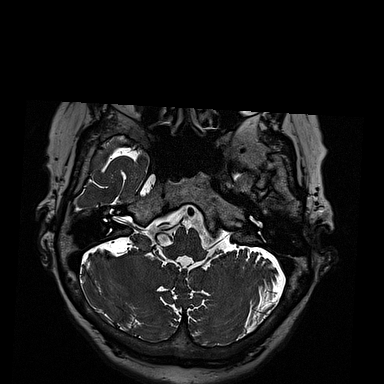
Axial 3 T MRI through the temporal bones and posterior fossa of a female patient; standard radiological display.
Slice 23 of 60, high-resolution T2-weighted (SPACE) (0.5 mm spacing, numbered from below).
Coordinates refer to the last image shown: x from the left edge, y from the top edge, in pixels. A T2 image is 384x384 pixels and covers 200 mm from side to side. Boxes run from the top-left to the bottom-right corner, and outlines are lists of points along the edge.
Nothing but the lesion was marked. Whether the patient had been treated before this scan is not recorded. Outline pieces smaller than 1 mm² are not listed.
Left vestibular schwannoma: box (x1=236 y1=223 x2=242 y2=227). On this slice it is 3.7 mm along its longest axis and 2.8 mm across. The tumor's outline begins on this slice and continues upward.
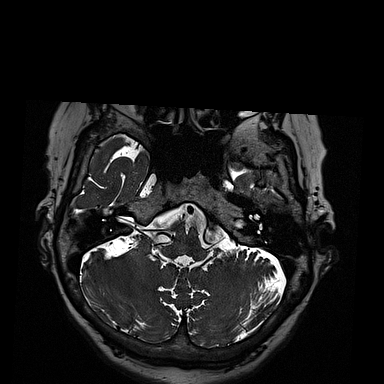
Slice 25 of 60.
Tumor: box (x1=234 y1=219 x2=246 y2=230). On this slice it is 6.9 mm along its longest axis and 6.4 mm across.
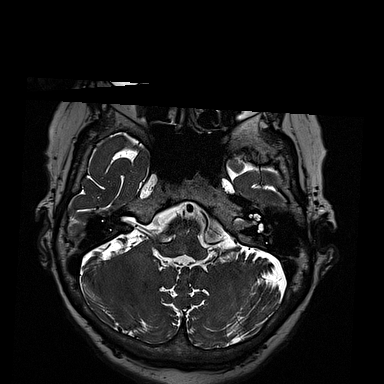
Slice 27 of 60.
Tumor: box (x1=232 y1=218 x2=246 y2=231). On this slice it is 8.1 mm along its longest axis and 7.6 mm across.
These levels pass through the lower part of a left vestibular schwannoma that spans 14 mm from bottom to top.